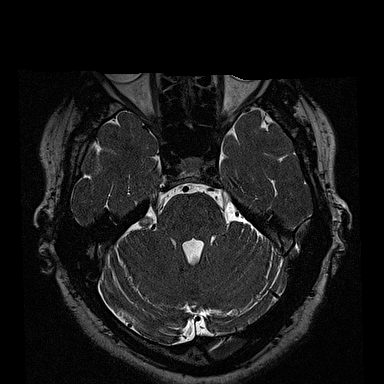
Routine clinical MRI of the inner ear region (axial, 3 T), man; right side of the patient on the left.
Slice 43 of 56, T2-weighted 3D SPACE (0.5 mm spacing, numbered from below).
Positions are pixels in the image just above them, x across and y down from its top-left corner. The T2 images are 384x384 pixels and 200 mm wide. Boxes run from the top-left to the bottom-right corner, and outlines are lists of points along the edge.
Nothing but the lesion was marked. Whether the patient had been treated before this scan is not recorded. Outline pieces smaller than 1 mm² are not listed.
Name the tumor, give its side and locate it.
Vestibular schwannoma (acoustic neuroma) on the right, box {"left": 140, "top": 216, "right": 153, "bottom": 228}. On this slice it is 7.2 mm along its longest axis and 6.3 mm across. Its signal is lower than that of CSF on this sequence.
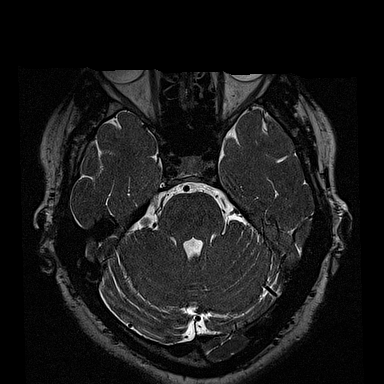
Slice 45 of 56.
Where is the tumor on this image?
Schwannoma, box {"left": 142, "top": 219, "right": 149, "bottom": 226}. On this slice it is 4.1 mm along its longest axis and 3.9 mm across.
These levels pass through the upper part of a right vestibular schwannoma (acoustic neuroma) that spans 12 mm from bottom to top.